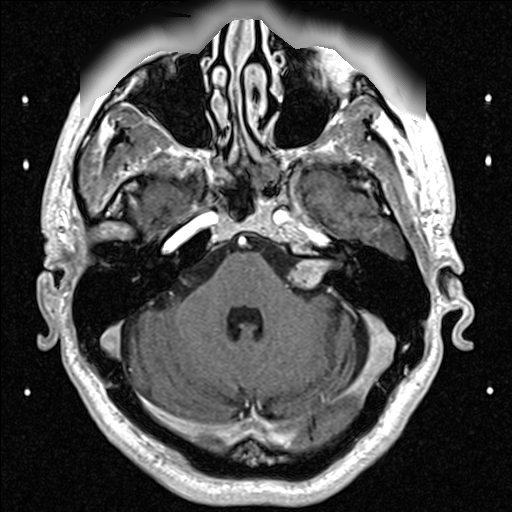
Stereotactic planning MRI (1.5 T), axial, 65-year-old male patient. Standard radiological display.
T1-weighted with contrast, slice 36 of 120 (counted upward, 1.5 mm apart).
Findings:
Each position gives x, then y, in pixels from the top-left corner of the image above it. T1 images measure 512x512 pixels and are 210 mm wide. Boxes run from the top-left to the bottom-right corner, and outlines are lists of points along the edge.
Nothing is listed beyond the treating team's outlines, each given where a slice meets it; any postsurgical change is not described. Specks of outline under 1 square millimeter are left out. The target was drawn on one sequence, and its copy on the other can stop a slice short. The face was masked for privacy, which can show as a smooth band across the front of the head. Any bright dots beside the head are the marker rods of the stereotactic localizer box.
On the patient's left side there is a vestibular schwannoma (acoustic neuroma): outline (290, 279), (290, 272), (293, 267), (303, 260), (325, 260), (331, 262), (320, 281), (312, 288), (301, 287), (292, 282). Longest in-plane diameter 18 mm, perpendicular width 12 mm. It is bright after contrast.
Cochlea on the left, box [334, 252, 347, 261].
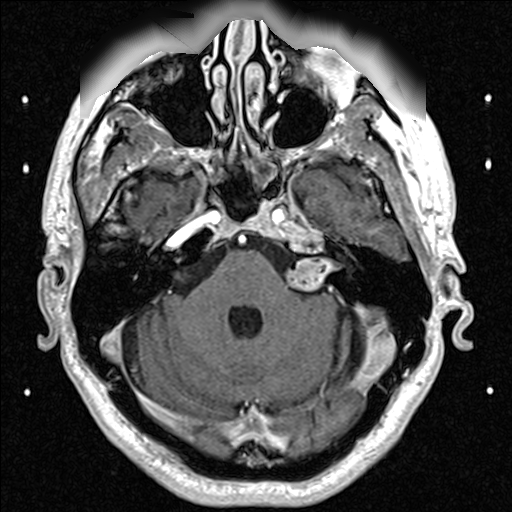
Next slice up, T1-weighted with contrast (37 of 120).
The tumor on this image: outline (339, 269), (328, 274), (320, 286), (312, 291), (292, 287), (289, 285), (287, 278), (289, 267), (297, 261), (305, 258), (327, 259), (331, 260), (334, 266). Longest in-plane diameter 22 mm, perpendicular width 14 mm. The lesion enhances.
Summary:
These levels pass through the lower part of a left vestibular schwannoma (acoustic neuroma) that spans 16 mm from bottom to top.
The shortest distance from the tumor to the cochlea, over all slices, is 2.3 mm.